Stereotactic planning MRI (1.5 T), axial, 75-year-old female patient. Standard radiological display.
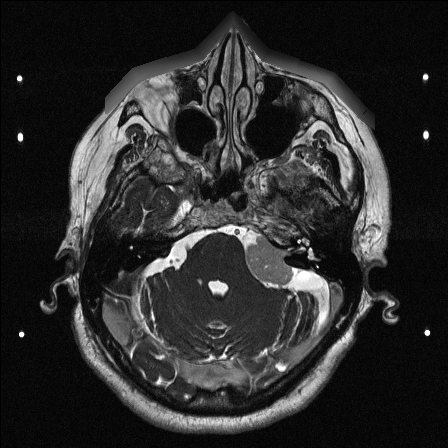
Slice 32 of 80, thin-slice T2-weighted CISS (1.5 mm spacing, numbered from below).
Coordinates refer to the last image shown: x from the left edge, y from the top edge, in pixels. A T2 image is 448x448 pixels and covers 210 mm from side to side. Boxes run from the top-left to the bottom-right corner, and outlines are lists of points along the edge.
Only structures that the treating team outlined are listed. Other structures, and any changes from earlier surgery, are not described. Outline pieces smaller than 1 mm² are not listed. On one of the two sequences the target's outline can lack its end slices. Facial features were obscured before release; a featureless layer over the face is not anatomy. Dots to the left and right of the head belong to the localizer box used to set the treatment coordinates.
There is a left-sided vestibular schwannoma (acoustic neuroma), outline (294 281), (287 285), (277 286), (260 281), (247 266), (244 241), (249 238), (256 239), (257 233), (261 233), (273 247), (286 251), (287 256), (283 258), (284 262), (298 271), (298 274). It measures 30 x 19 mm on this slice (longest diameter and the width at right angles to it).
Cochlea on the left, 2 parts, box {"x1": 302, "y1": 238, "x2": 309, "y2": 246}; box {"x1": 297, "y1": 240, "x2": 301, "y2": 244}.
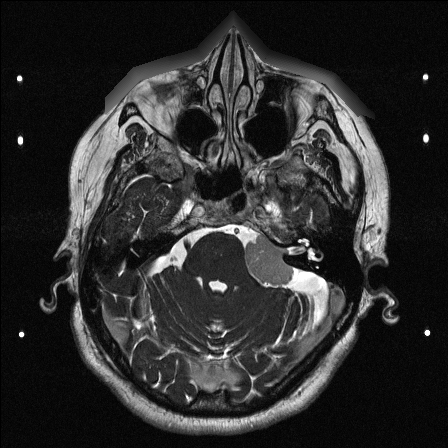
Slice 33 of 80, thin-slice T2-weighted CISS.
Tumor: outline (295 281), (290 285), (276 287), (260 282), (253 277), (246 264), (243 247), (245 238), (249 235), (256 236), (257 233), (262 233), (276 246), (288 249), (287 253), (283 253), (282 258), (285 264), (299 270), (300 274). It measures 31 x 20 mm on this slice (longest diameter and the width at right angles to it).
Cochlea on the left, box {"x1": 298, "y1": 238, "x2": 309, "y2": 247}.
These levels pass through the middle part of a left vestibular schwannoma (acoustic neuroma) that spans 24 mm from bottom to top.
The shortest distance from the tumor to the cochlea, over all slices, is 5.6 mm.